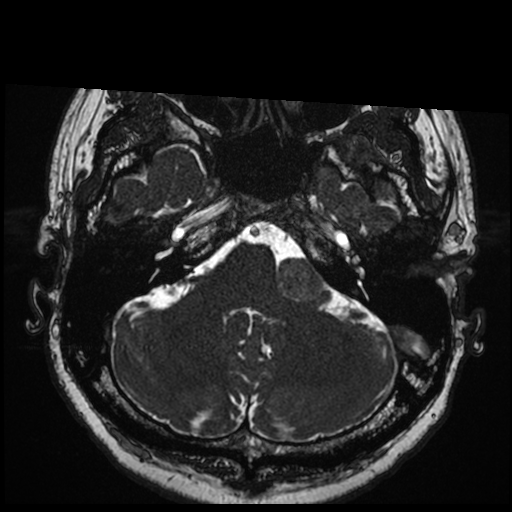
Routine clinical MRI of the inner ear region (axial, 1.5 T), man; right side of the patient on the left.
Heavily T2-weighted 3D FIESTA image, slice 51/116 from the bottom; slice spacing 0.5 mm.
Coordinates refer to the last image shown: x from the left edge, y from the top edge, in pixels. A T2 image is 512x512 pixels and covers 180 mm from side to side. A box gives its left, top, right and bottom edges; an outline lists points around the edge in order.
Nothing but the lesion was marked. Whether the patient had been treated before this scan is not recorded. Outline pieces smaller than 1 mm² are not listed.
On the patient's left side there is a vestibular schwannoma: outline [282,260], [277,270], [277,286], [280,293], [292,301], [309,302], [316,299], [320,295], [323,287], [322,278], [318,271], [305,258], [286,258]. On this slice it is 18 mm along its longest axis and 15 mm across. Its signal is lower than that of CSF on this sequence.
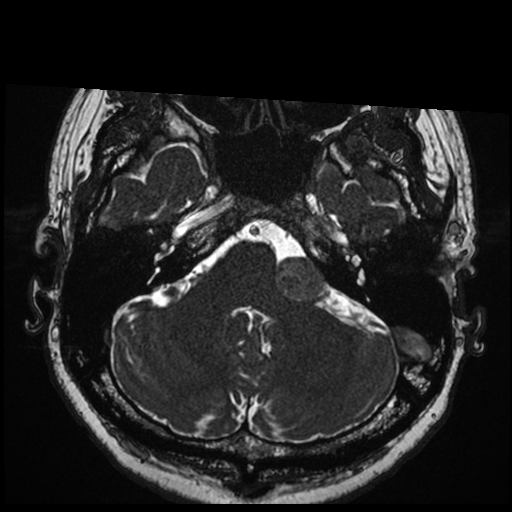
Slice 53 of 116.
The tumor on this image: outline [280,262], [275,272], [275,282], [278,291], [285,298], [291,301], [307,301], [322,291], [325,284], [324,276], [310,260], [291,257]. On this slice it is 18 mm along its longest axis and 16 mm across. Its signal is lower than that of CSF on this sequence.
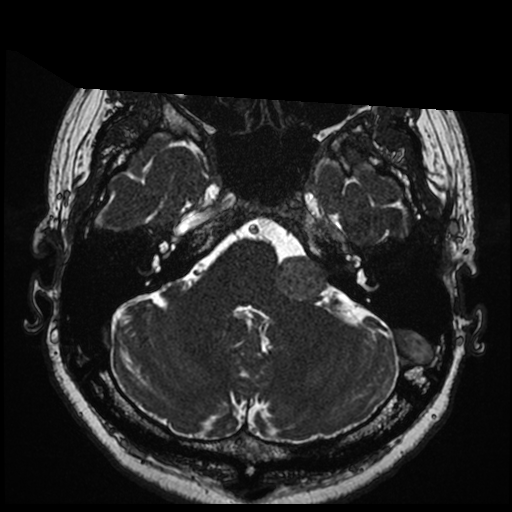
Slice 55 of 116.
The tumor on this image: 2 parts, outline [284,259], [276,269], [274,283], [280,295], [296,305], [306,305], [318,301], [318,296], [324,290], [328,275], [322,266], [303,256], [292,256]; box {"left": 345, "top": 264, "right": 355, "bottom": 271}.
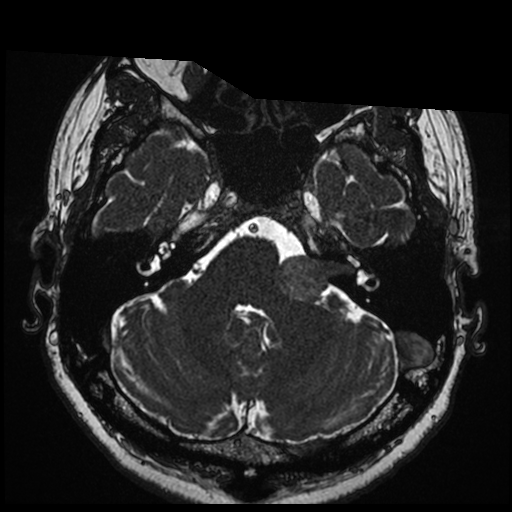
Slice 57 of 116.
The tumor on this image: outline [278,282], [280,290], [288,297], [302,303], [312,303], [326,289], [332,276], [356,274], [357,270], [353,266], [334,261], [316,260], [300,254], [287,258], [281,263]. On this slice it is 28 mm along its longest axis and 18 mm across. Compared with the bright fluid it appears gray.
These levels pass through the middle part of the tumor, which is 18 mm tall in all.